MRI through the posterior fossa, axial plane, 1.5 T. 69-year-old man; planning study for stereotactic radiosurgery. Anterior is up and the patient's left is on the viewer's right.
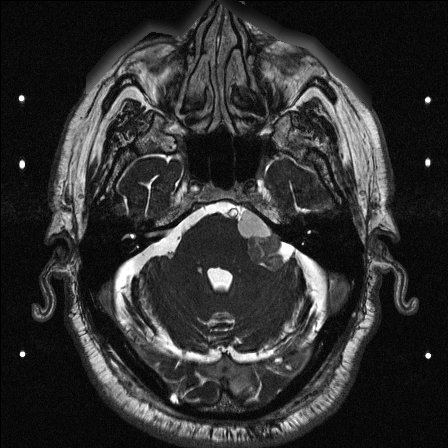
CISS image, slice 29/80 from the bottom; slice spacing 1.5 mm.
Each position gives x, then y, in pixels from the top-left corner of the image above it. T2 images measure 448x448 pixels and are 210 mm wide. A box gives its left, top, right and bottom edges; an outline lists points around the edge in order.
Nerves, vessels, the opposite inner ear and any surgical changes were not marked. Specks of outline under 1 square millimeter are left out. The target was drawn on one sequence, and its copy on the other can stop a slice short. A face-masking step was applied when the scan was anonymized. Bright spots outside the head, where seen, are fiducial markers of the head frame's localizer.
On the patient's left side there is a vestibular schwannoma: outline (281, 266), (275, 270), (270, 269), (256, 263), (251, 257), (248, 252), (249, 239), (253, 236), (262, 237), (271, 236), (273, 234), (277, 235), (282, 242), (279, 250), (283, 258). It measures 20 x 16 mm on this slice (longest diameter and the width at right angles to it). Its signal is lower than that of CSF on this sequence.
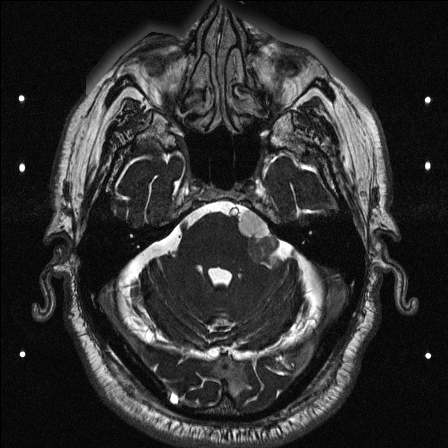
Slice 30 of 80, CISS.
Schwannoma, outline (276, 267), (271, 267), (264, 262), (254, 262), (250, 257), (248, 244), (252, 237), (260, 237), (272, 235), (279, 240), (279, 246), (274, 252), (274, 257), (278, 257), (279, 261). It measures 18 x 16 mm on this slice (longest diameter and the width at right angles to it).
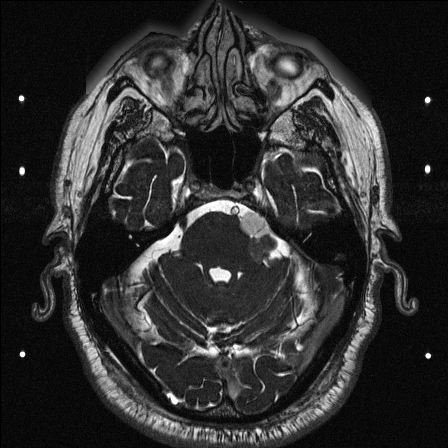
Slice 31 of 80, CISS.
Schwannoma, outline (275, 238), (277, 246), (271, 251), (266, 258), (260, 261), (254, 261), (248, 249), (249, 243), (254, 238), (259, 238), (269, 234). It measures 14 x 12 mm on this slice (longest diameter and the width at right angles to it). It is darker than the cerebrospinal fluid.
These levels pass through the upper part of a left vestibular schwannoma that spans 18 mm from bottom to top.